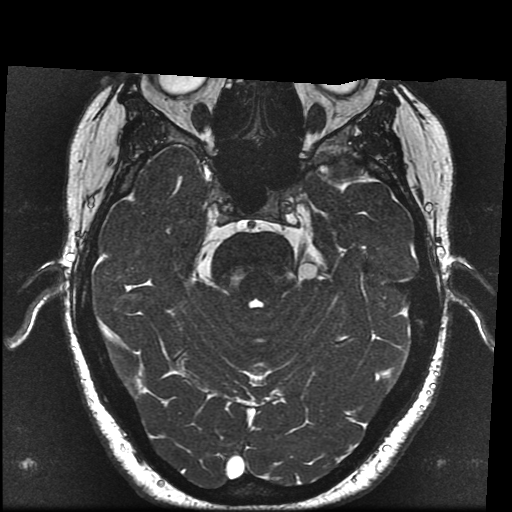
Axial 1.5 T MRI through the temporal bones and posterior fossa of a woman; standard radiological display.
High-resolution T2-weighted (FIESTA), slice 46 of 64 (counted upward, 0.5 mm apart).
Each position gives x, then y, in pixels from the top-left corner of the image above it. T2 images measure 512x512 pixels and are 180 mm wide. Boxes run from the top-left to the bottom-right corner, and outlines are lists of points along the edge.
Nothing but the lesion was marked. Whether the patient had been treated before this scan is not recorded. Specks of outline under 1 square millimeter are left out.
On the patient's left side there is a vestibular schwannoma: outline (303 262), (299 268), (299 278), (301 279), (301 281), (303 281), (303 282), (315 282), (315 281), (317 281), (318 277), (321 274), (320 267), (317 264), (315 264), (314 262), (310 262), (310 261). It measures 8.3 x 8.1 mm on this slice (longest diameter and the width at right angles to it).
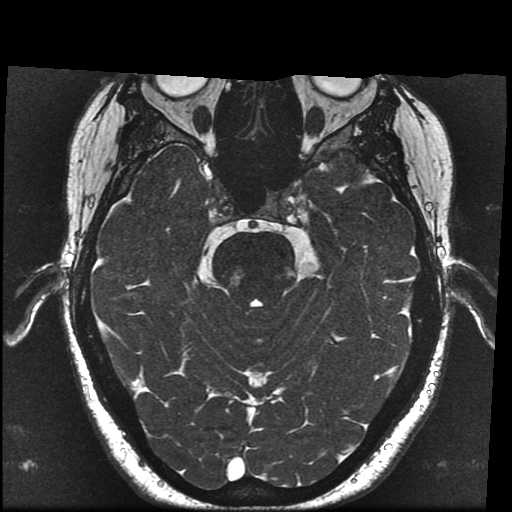
Slice 48 of 64, 1 mm higher.
The tumor on this image: box {"x1": 299, "y1": 262, "x2": 314, "y2": 275}. It measures 5.6 x 4.7 mm on this slice (longest diameter and the width at right angles to it).
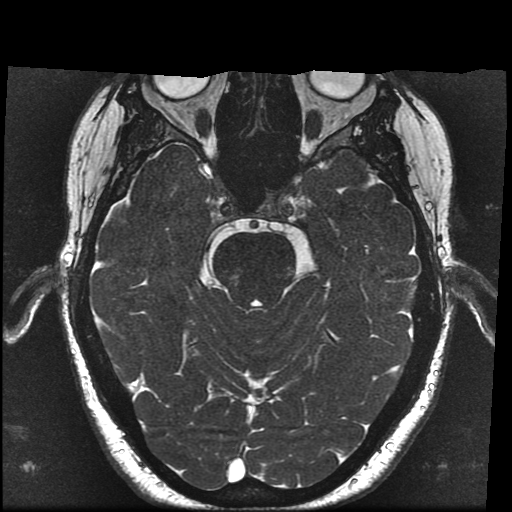
Slice 50 of 64, 1 mm higher.
The tumor on this image: box {"x1": 299, "y1": 265, "x2": 311, "y2": 275}. It measures 4.4 x 3.9 mm on this slice (longest diameter and the width at right angles to it). The tumor's outline ends on this slice.
These levels pass through the upper part of the tumor, which is 22 mm tall in all.